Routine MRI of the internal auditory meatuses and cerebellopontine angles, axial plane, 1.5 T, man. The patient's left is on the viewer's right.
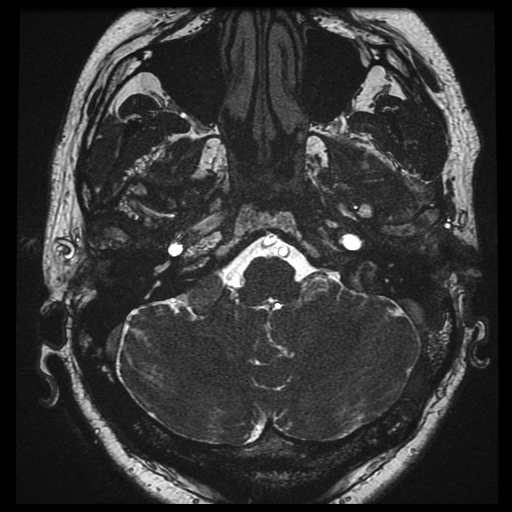
FIESTA image, slice 20/64 from the bottom; slice spacing 0.5 mm.
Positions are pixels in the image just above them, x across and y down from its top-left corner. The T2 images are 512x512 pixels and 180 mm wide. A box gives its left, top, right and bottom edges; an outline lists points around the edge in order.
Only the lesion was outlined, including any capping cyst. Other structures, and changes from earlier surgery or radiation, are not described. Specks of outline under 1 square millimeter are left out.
Acoustic neuroma (vestibular schwannoma) on the right, outline [221,276], [207,275], [203,278], [200,278], [189,293], [189,307], [200,308], [213,304], [214,302], [219,300], [219,298], [223,294], [223,279], [221,278]. It measures 16 x 10 mm on this slice (longest diameter and the width at right angles to it). It is darker than the cerebrospinal fluid.
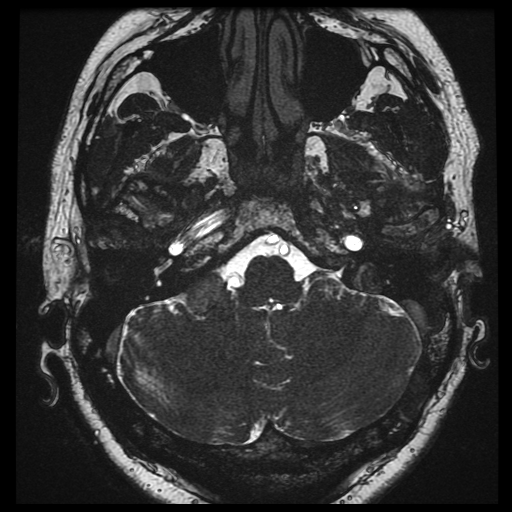
Slice 22 of 64.
Schwannoma, outline [219,274], [209,274], [190,287], [186,296], [186,304], [191,313], [195,315], [202,315], [206,308], [212,307], [219,300], [220,295], [224,292], [225,283]. It measures 17 x 11 mm on this slice (longest diameter and the width at right angles to it). It is darker than the cerebrospinal fluid.
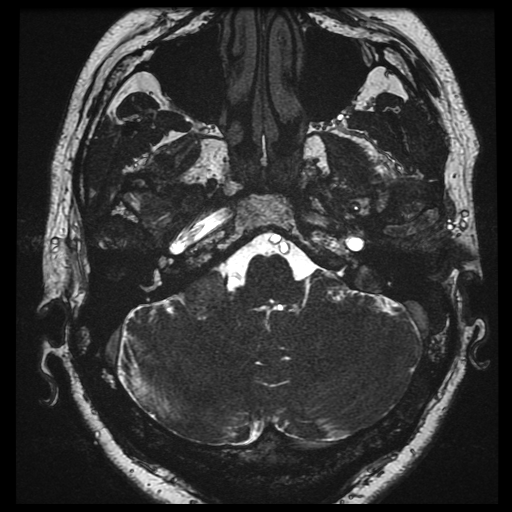
Slice 24 of 64.
Schwannoma, outline [218,271], [213,271], [203,276], [198,281], [189,285], [184,292], [186,309], [195,318], [205,319], [222,311], [226,303], [227,291], [225,289], [224,278]. It measures 18 x 15 mm on this slice (longest diameter and the width at right angles to it). It is darker than the cerebrospinal fluid.
These levels pass through the lower part of a right acoustic neuroma (vestibular schwannoma) that spans 20 mm from bottom to top.